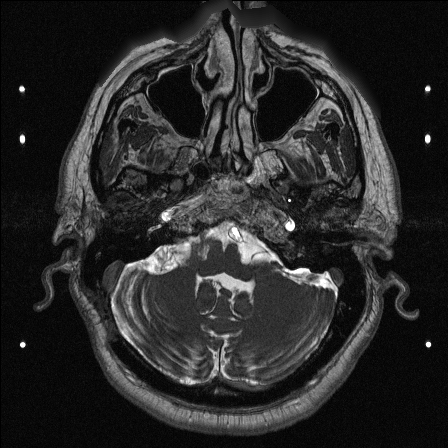
MRI through the posterior fossa, axial plane, 1.5 T. 56-year-old male patient; planning study for stereotactic radiosurgery. Anterior is up and the patient's left is on the viewer's right.
Heavily T2-weighted 3D CISS, slice 15 of 80 (counted upward, 1.5 mm apart).
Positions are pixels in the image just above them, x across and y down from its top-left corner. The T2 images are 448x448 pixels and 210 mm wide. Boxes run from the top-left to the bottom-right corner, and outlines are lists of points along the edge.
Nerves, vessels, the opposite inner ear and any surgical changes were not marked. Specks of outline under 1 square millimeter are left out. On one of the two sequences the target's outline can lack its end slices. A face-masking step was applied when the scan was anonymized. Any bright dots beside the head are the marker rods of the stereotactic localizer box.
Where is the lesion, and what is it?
There is a right-sided vestibular schwannoma (acoustic neuroma), box [174, 237, 185, 246]. It measures 5.4 x 3.9 mm on this slice (longest diameter and the width at right angles to it).
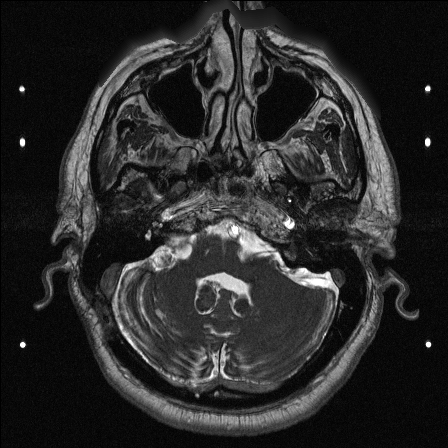
Heavily T2-weighted 3D CISS, one slice higher (16/80).
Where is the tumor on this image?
Tumor: outline (189, 237), (188, 244), (183, 249), (176, 249), (171, 248), (167, 244), (169, 236), (175, 233), (185, 234). It measures 10 x 8 mm on this slice (longest diameter and the width at right angles to it). Its signal is lower than that of CSF on this sequence.
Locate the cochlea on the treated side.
Cochlea on the right, box [145, 230, 151, 240].
These levels pass through the lower part of the tumor, which is 14 mm tall in all.
At their closest over all slices, the outlines of the tumor and the cochlea are 4.9 mm apart.